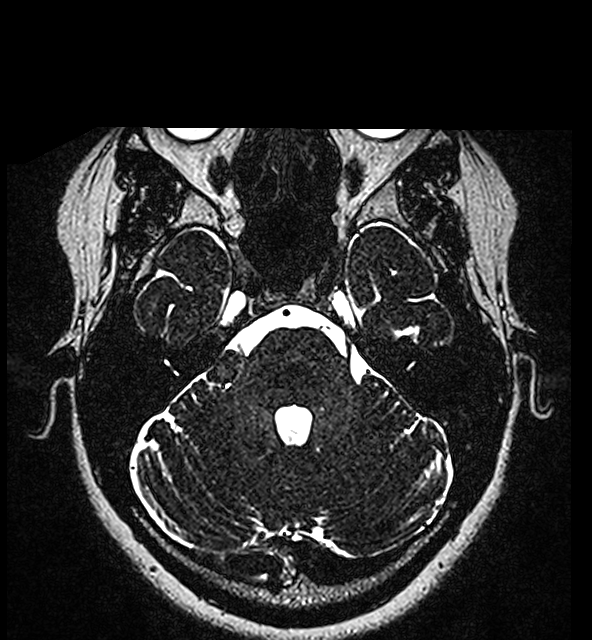
Axial 1.5 T MRI through the temporal bones and posterior fossa of a woman; standard radiological display.
Heavily T2-weighted, slice 44 of 72 (counted upward, 0.6 mm apart).
Findings:
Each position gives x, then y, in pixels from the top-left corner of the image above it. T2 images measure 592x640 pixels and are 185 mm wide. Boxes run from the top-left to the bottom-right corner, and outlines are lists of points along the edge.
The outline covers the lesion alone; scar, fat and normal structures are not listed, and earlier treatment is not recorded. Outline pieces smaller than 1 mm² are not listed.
Vestibular schwannoma on the right, box (x1=207 y1=351 x2=244 y2=383). Longest in-plane diameter 14 mm, perpendicular width 9 mm. Its signal is lower than that of CSF on this sequence.
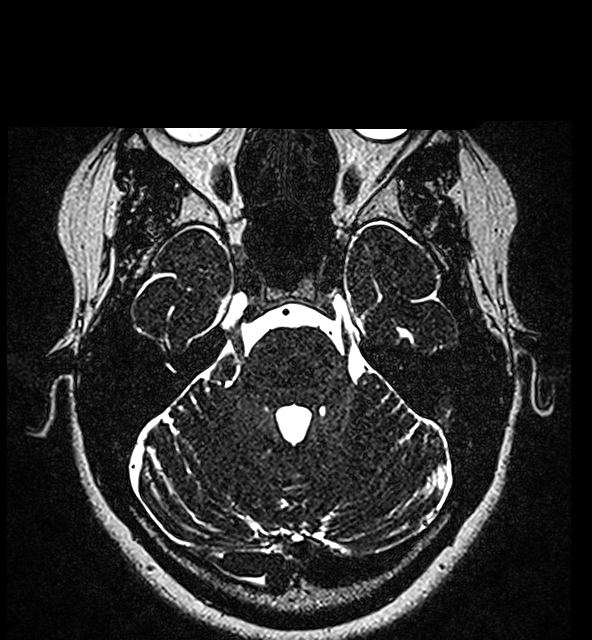
Slice 46 of 72, 1.2 mm higher.
Schwannoma, box (x1=210 y1=355 x2=237 y2=384). Longest in-plane diameter 10 mm, perpendicular width 7.4 mm. Compared with the bright fluid it appears gray.
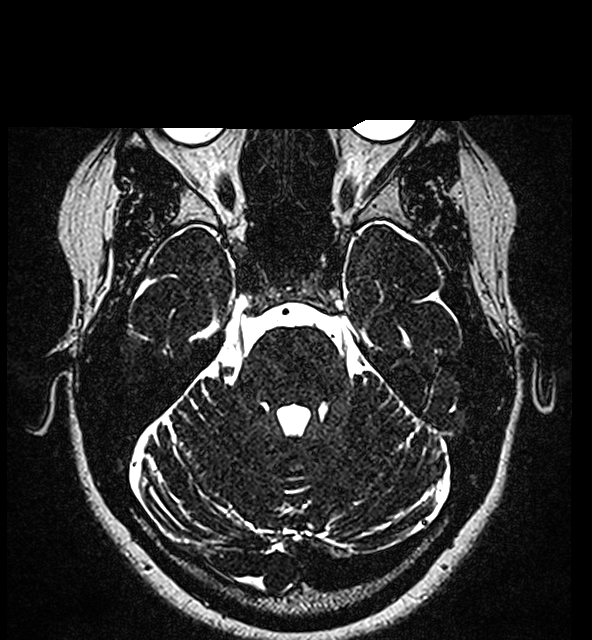
Slice 48 of 72, 1.2 mm higher.
Schwannoma, box (x1=220 y1=368 x2=232 y2=375). Longest in-plane diameter 4.1 mm, perpendicular width 3.4 mm. The tumor's outline ends on this slice.
Impression:
These levels pass through the upper part of the tumor, which is 12 mm tall in all.